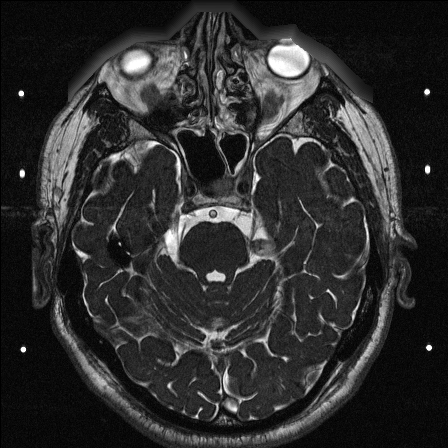
Axial MRI of the head at 1.5 T in a 65-year-old man, acquired for Gamma Knife radiosurgery planning. The patient's right is on the left of the image.
Slice 36 of 80, heavily T2-weighted 3D CISS (1.5 mm spacing, numbered from below).
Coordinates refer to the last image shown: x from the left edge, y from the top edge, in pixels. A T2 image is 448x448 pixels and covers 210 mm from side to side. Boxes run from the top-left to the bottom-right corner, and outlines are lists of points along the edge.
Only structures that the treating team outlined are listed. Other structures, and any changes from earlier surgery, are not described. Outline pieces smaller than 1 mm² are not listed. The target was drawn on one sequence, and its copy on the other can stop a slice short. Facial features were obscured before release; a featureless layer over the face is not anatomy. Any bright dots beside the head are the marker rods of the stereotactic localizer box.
Acoustic neuroma (vestibular schwannoma) on the left, outline [273,254], [272,255], [267,256], [260,256], [251,253], [250,248], [250,243], [257,240], [270,241], [274,246]. On this slice it is 12 mm along its longest axis and 8.9 mm across. It is darker than the cerebrospinal fluid.
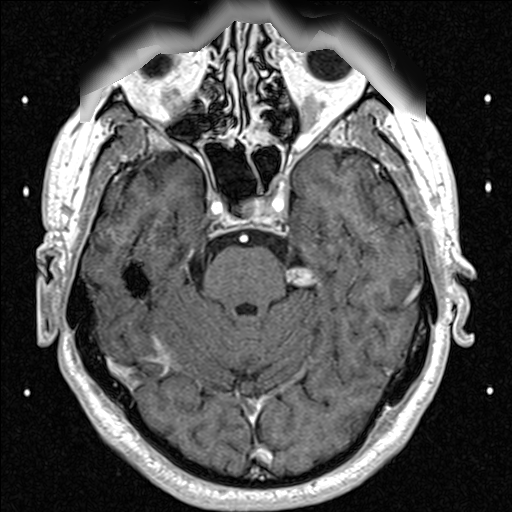
The matching post-gadolinium T1-weighted slice (43 of 120).
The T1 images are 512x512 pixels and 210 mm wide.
Tumor: outline [286,271], [294,268], [309,269], [311,270], [313,274], [312,285], [305,286], [298,286], [287,282], [286,277]. On this slice it is 12 mm along its longest axis and 9 mm across. It is bright after contrast.
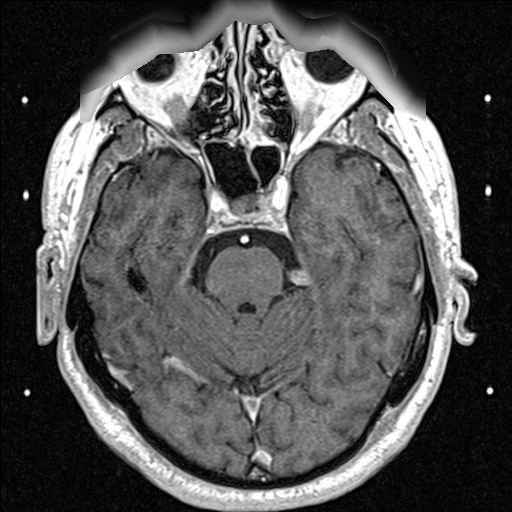
Slice 44 of 120, post-gadolinium T1-weighted.
Tumor: outline [289,275], [290,272], [292,271], [305,271], [310,277], [309,285], [296,285], [291,281]. On this slice it is 9.6 mm along its longest axis and 6.9 mm across. This slice clips the upper edge of the tumor.
These levels pass through the upper part of a left acoustic neuroma (vestibular schwannoma) that spans 16 mm from bottom to top.